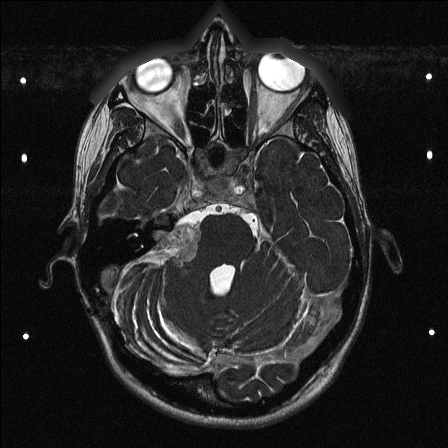
Stereotactic planning MRI (1.5 T), axial, 28-year-old female patient. Standard radiological display.
CISS image, slice 36/80 from the bottom; slice spacing 1.5 mm.
Findings:
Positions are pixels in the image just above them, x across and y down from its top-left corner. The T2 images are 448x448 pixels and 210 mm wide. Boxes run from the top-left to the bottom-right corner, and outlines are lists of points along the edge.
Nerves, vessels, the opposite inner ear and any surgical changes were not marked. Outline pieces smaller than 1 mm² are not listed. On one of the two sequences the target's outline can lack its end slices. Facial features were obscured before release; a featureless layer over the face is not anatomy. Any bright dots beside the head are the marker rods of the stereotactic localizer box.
Acoustic neuroma (vestibular schwannoma) on the right, outline (200 233), (200 239), (196 245), (195 254), (189 261), (182 261), (175 256), (177 253), (176 251), (178 249), (177 248), (157 249), (157 244), (162 236), (165 233), (169 233), (177 225), (188 224). It measures 22 x 17 mm on this slice (longest diameter and the width at right angles to it). Compared with the bright fluid it appears gray.
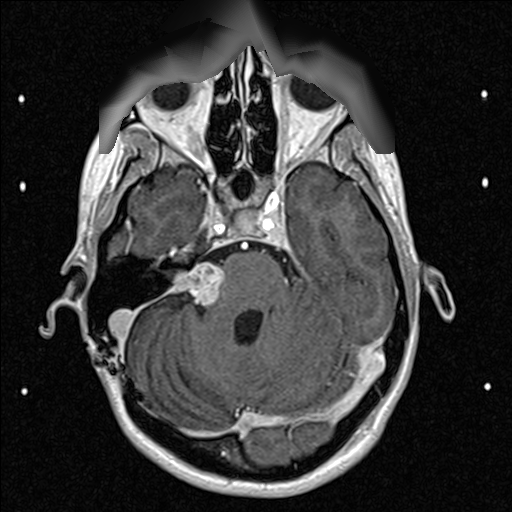
The matching post-gadolinium T1-weighted slice (38 of 120).
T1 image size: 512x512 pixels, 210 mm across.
The tumor on this image: outline (207 305), (202 305), (196 298), (200 292), (197 290), (189 289), (175 292), (174 285), (178 275), (188 273), (197 264), (206 262), (218 267), (224 273), (224 280), (219 287), (218 297), (214 302). It measures 22 x 17 mm on this slice (longest diameter and the width at right angles to it). It enhances and is brighter than brain.
Summary:
This level passes through the middle part of a right acoustic neuroma (vestibular schwannoma) that spans 27 mm from bottom to top.